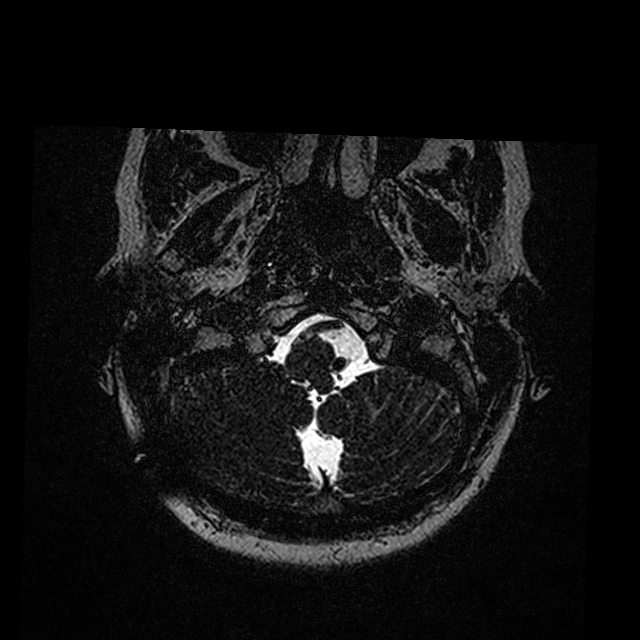
Routine MRI of the internal auditory meatuses and cerebellopontine angles, axial plane, 1.5 T, woman. The patient's left is on the viewer's right.
High-resolution T2-weighted (SPACE), slice 24 of 104 (counted upward, 0.6 mm apart).
Findings:
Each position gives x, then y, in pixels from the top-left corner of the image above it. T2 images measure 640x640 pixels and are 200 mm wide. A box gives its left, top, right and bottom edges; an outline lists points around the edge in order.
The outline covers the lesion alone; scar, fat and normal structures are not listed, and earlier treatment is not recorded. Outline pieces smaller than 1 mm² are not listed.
There is a left-sided vestibular schwannoma, box (x1=332 y1=330 x2=367 y2=359). Longest in-plane diameter 11 mm, perpendicular width 9.2 mm.
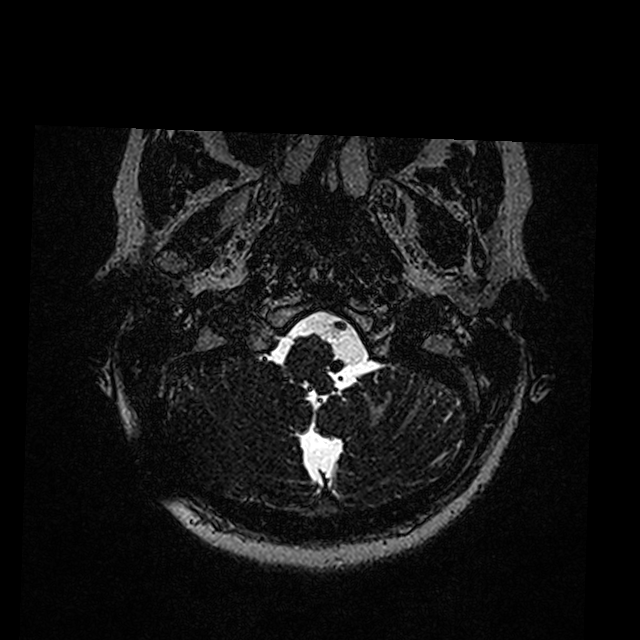
Slice 26 of 104.
The tumor on this image: box (x1=332 y1=333 x2=367 y2=365). Longest in-plane diameter 11 mm, perpendicular width 10 mm.
IMPRESSION:
These levels pass through the lower part of the tumor, which is 44 mm tall in all.